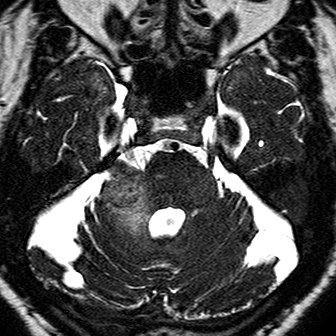
Axial MRI of the internal auditory canals at 1.5 T in a male patient, from routine clinical care. The patient's right is on the left of the image.
T2-weighted 3D DRIVE image, slice 32/40 from the bottom; slice spacing 0.7 mm.
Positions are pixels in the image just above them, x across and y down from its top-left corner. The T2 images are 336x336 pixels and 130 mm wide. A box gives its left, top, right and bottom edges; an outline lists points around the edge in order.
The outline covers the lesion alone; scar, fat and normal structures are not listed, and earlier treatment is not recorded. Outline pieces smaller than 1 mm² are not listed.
Acoustic neuroma (vestibular schwannoma) on the right, box x1=101, y1=159, x2=143, y2=208. On this slice it is 19 mm along its longest axis and 18 mm across. Compared with the bright fluid it appears gray.
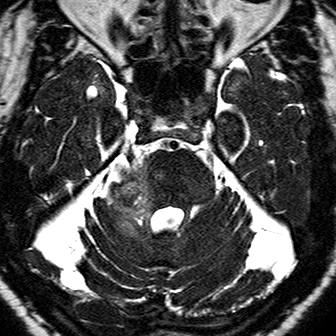
Slice 34 of 40.
Schwannoma, box x1=110, y1=165, x2=141, y2=207. On this slice it is 17 mm along its longest axis and 12 mm across. Compared with the bright fluid it appears gray.
These levels pass through the upper part of a right acoustic neuroma (vestibular schwannoma) that spans 19 mm from bottom to top.